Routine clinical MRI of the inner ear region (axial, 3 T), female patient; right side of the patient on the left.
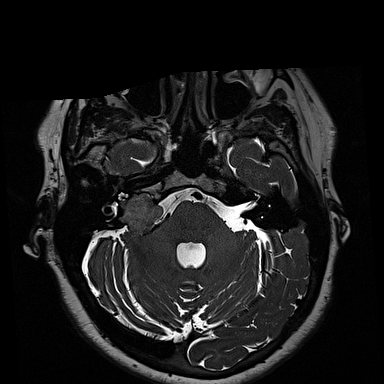
Heavily T2-weighted, slice 34 of 60 (counted upward, 0.5 mm apart).
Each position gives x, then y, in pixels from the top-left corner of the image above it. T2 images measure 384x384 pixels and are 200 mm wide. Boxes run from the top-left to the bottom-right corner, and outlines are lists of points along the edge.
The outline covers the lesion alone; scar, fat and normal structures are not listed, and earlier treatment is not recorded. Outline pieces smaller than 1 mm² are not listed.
Vestibular schwannoma on the right, box (x1=120 y1=194 x2=163 y2=234). It measures 24 x 20 mm on this slice (longest diameter and the width at right angles to it). Its signal is lower than that of CSF on this sequence.
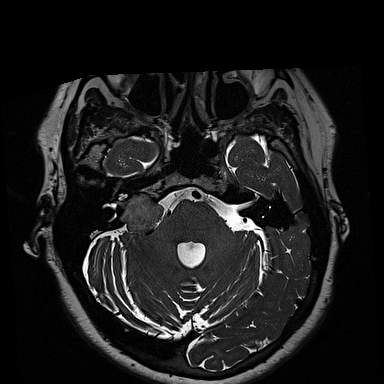
Slice 36 of 60.
Schwannoma, box (x1=120 y1=194 x2=164 y2=233). It measures 24 x 20 mm on this slice (longest diameter and the width at right angles to it). It is darker than the cerebrospinal fluid.
These levels pass through the middle part of a right vestibular schwannoma that spans 18 mm from bottom to top.